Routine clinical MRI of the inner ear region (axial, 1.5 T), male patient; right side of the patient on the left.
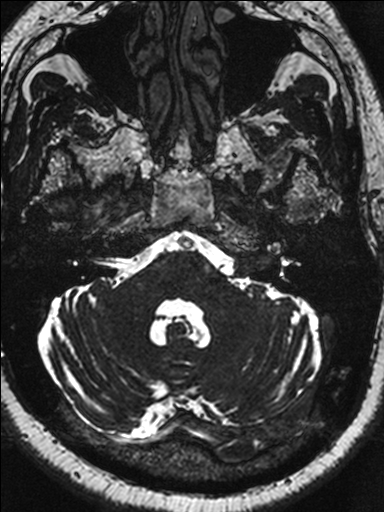
Thin-slice T2-weighted CISS, slice 32 of 64 (counted upward, 0.7 mm apart).
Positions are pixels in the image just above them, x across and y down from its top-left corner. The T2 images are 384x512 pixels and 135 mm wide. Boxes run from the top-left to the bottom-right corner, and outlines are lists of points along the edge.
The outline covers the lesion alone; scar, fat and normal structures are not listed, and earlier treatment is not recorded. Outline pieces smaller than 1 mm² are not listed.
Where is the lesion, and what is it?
Vestibular schwannoma on the left, box (x1=234 y1=252 x2=280 y2=277). On this slice it is 17 mm along its longest axis and 7.7 mm across. Its signal is lower than that of CSF on this sequence.
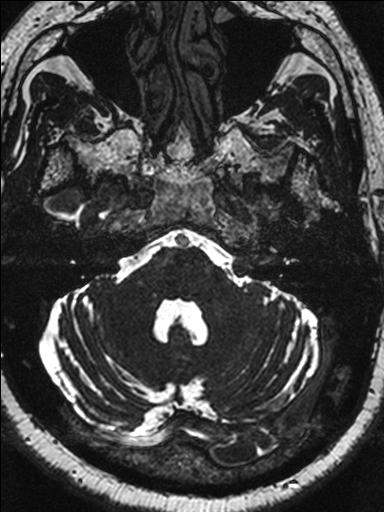
1.4 mm higher: slice 34/64.
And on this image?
Schwannoma, box (x1=232 y1=253 x2=284 y2=278). On this slice it is 19 mm along its longest axis and 8.6 mm across. It is darker than the cerebrospinal fluid.
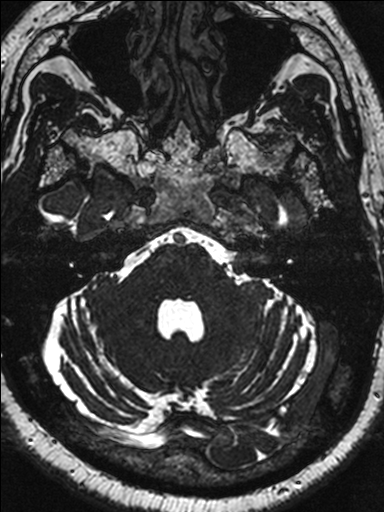
1.4 mm higher: slice 36/64.
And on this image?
Schwannoma, box (x1=233 y1=250 x2=277 y2=275). On this slice it is 16 mm along its longest axis and 7.9 mm across.
Left vestibular schwannoma, 19 x 8.6 mm at its widest on T2, 9.1 mm craniocaudally; volume 0.58 cm³.